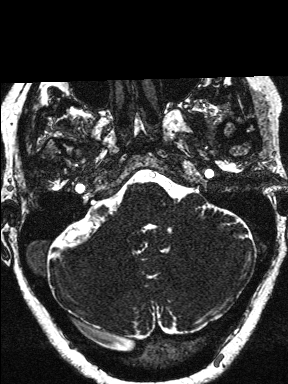
Axial 1.5 T MRI through the temporal bones and posterior fossa of a female patient; standard radiological display.
Slice 23 of 64, CISS (0.7 mm spacing, numbered from below).
FINDINGS:
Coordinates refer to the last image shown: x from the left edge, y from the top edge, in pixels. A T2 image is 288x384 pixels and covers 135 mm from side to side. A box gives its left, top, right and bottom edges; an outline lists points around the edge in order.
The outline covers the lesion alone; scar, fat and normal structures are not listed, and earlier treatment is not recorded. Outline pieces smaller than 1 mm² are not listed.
Right vestibular schwannoma (acoustic neuroma): box {"x1": 97, "y1": 206, "x2": 109, "y2": 216}. It measures 6 x 4.5 mm on this slice (longest diameter and the width at right angles to it).
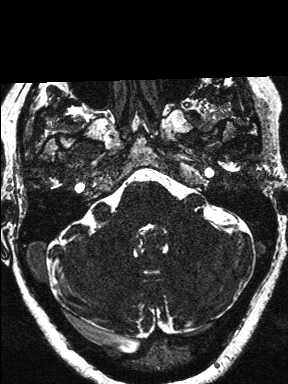
Slice 25 of 64.
Tumor: box {"x1": 92, "y1": 202, "x2": 112, "y2": 224}. It measures 10 x 9.4 mm on this slice (longest diameter and the width at right angles to it). Compared with the bright fluid it appears gray.
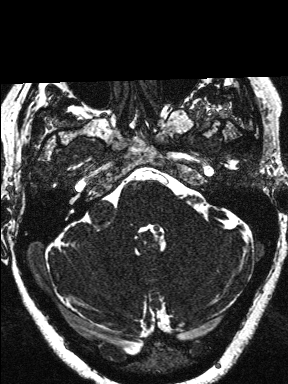
Slice 27 of 64.
Tumor: box {"x1": 89, "y1": 200, "x2": 115, "y2": 227}. It measures 14 x 13 mm on this slice (longest diameter and the width at right angles to it). It is darker than the cerebrospinal fluid.
IMPRESSION:
These levels pass through the lower part of a right vestibular schwannoma (acoustic neuroma) that spans 15 mm from bottom to top.